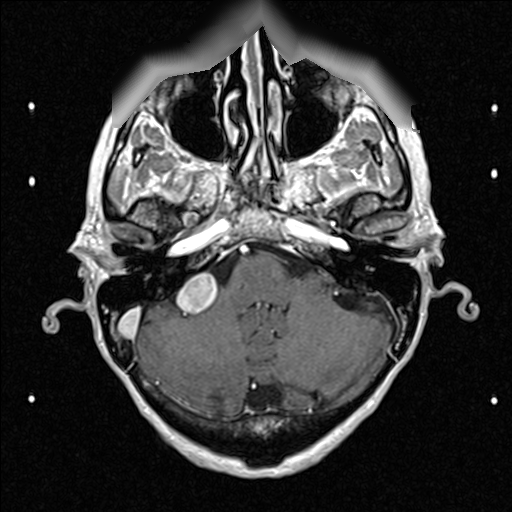
78-year-old woman. Axial 1.5 T MRI through the skull base and posterior fossa, done to plan Gamma Knife treatment; right side of the patient on the left.
Slice 32 of 120, contrast-enhanced T1-weighted 3D gradient-echo (1.5 mm spacing, numbered from below).
Findings:
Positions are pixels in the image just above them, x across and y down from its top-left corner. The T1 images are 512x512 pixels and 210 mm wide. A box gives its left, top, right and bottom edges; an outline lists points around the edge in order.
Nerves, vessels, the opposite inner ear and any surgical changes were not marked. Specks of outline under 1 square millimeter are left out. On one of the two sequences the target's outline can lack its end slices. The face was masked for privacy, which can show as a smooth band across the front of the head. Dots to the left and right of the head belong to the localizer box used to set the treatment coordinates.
Vestibular schwannoma on the right, box x1=177, y1=273, x2=217, y2=314. It measures 19 x 14 mm on this slice (longest diameter and the width at right angles to it). It enhances strongly and fairly evenly.
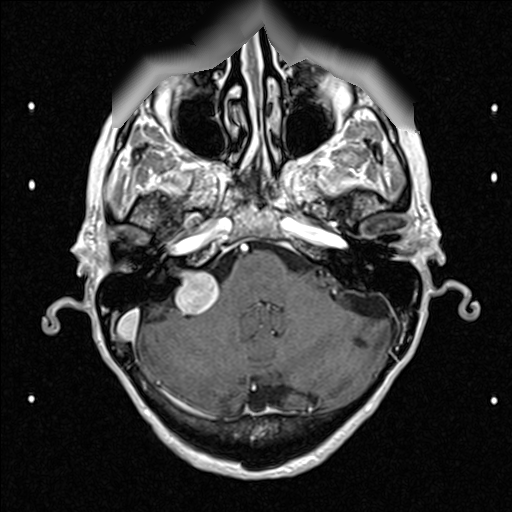
Contrast-enhanced T1-weighted 3D gradient-echo, one slice higher (33/120).
Schwannoma, box x1=175, y1=271, x2=219, y2=315. It measures 19 x 18 mm on this slice (longest diameter and the width at right angles to it). The lesion enhances fairly homogeneously.
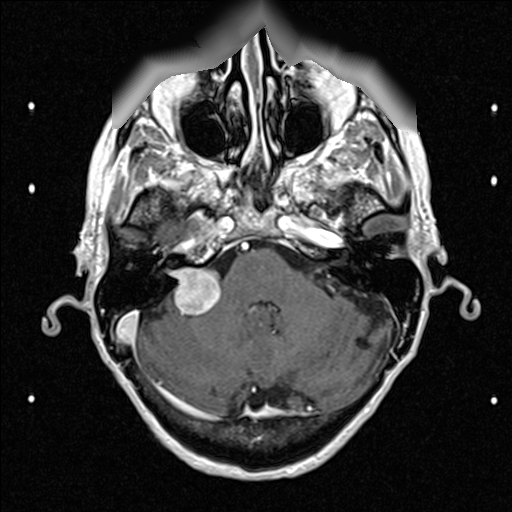
Contrast-enhanced T1-weighted 3D gradient-echo, one slice higher (34/120).
Schwannoma, box x1=169, y1=268, x2=221, y2=315. It measures 23 x 21 mm on this slice (longest diameter and the width at right angles to it). It enhances strongly and fairly evenly.
IMPRESSION:
These levels pass through the lower part of the tumor, which is 24 mm tall in all.